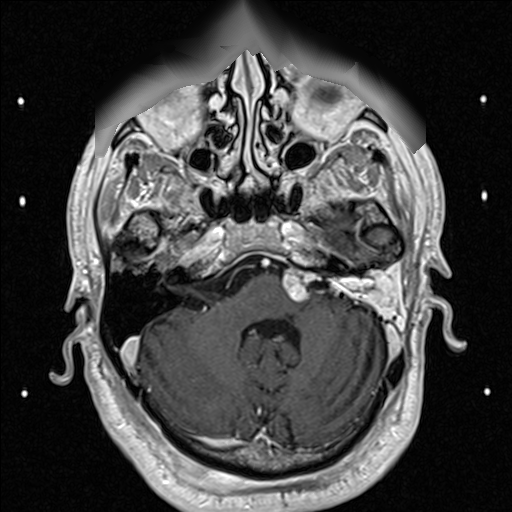
MRI through the posterior fossa, axial plane, 1.5 T. 68-year-old male patient; planning study for stereotactic radiosurgery. Anterior is up and the patient's left is on the viewer's right.
Post-gadolinium T1-weighted, slice 50 of 120 (counted upward, 1.5 mm apart).
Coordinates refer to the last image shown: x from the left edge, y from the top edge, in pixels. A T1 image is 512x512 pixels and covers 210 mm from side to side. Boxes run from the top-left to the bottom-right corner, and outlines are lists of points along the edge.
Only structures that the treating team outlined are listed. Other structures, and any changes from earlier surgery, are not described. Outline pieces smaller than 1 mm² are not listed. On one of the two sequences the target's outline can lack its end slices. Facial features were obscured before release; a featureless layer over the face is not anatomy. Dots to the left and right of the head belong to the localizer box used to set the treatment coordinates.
There is a left-sided acoustic neuroma (vestibular schwannoma), outline (306, 300), (302, 302), (294, 301), (289, 297), (282, 286), (284, 276), (286, 274), (290, 274), (306, 277), (308, 280), (306, 286), (308, 292), (308, 297). On this slice it is 13 mm along its longest axis and 11 mm across. It is bright after contrast.
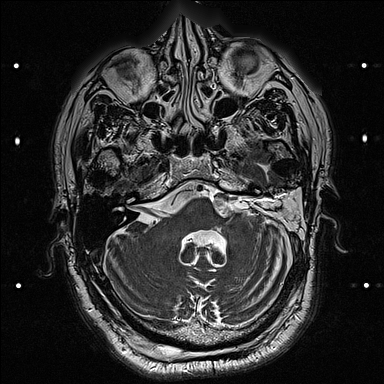
Nearly the same level, thin-slice T2-weighted TSE, slice 10/40.
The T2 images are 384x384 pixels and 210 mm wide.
Schwannoma, outline (229, 216), (227, 217), (222, 216), (218, 214), (213, 204), (213, 198), (215, 196), (226, 197), (231, 199), (231, 211). On this slice it is 13 mm along its longest axis and 10 mm across.
This level passes through the middle part of the tumor, which is 15 mm tall in all.